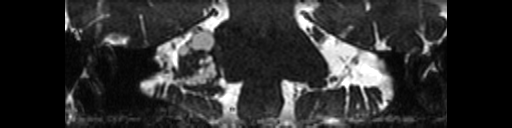
Routine clinical MRI of the inner ear region (coronal, 1.5 T), man; right side of the patient on the left. These are multiplanar reformats.
Slice 57 of 75, heavily T2-weighted 3D CISS (0.4 mm spacing, numbered from anterior to posterior).
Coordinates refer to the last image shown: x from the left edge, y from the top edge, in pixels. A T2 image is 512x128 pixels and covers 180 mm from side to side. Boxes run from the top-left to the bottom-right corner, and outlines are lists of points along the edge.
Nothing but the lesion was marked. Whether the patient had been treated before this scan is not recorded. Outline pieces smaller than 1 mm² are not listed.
Vestibular schwannoma on the right, box x1=172, y1=30, x2=226, y2=88. It measures 22 x 19 mm on this slice (longest diameter and the width at right angles to it). Compared with the bright fluid it appears gray.
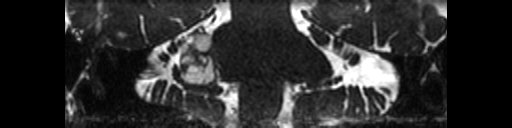
1.2 mm further back: slice 60/75.
Schwannoma, box x1=173, y1=34, x2=224, y2=86. It measures 20 x 17 mm on this slice (longest diameter and the width at right angles to it).
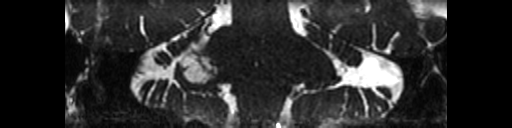
1.2 mm further back: slice 63/75.
Schwannoma, 2 parts, box x1=175, y1=47, x2=222, y2=85; box x1=199, y1=39, x2=207, y2=43.
These levels pass through the back part of the tumor, which measures 24 mm from front to back in all.